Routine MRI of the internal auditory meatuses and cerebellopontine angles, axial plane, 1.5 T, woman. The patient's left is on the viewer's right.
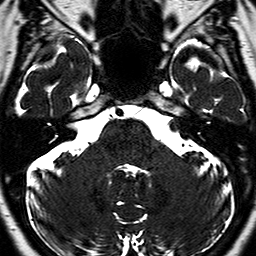
High-resolution T2-weighted (DRIVE) image, slice 26/50 from the bottom; slice spacing 0.7 mm.
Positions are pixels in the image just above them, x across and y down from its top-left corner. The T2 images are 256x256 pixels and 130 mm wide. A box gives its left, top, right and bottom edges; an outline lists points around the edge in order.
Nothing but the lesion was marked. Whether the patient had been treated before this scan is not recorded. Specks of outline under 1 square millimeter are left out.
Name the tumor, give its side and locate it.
Left vestibular schwannoma (acoustic neuroma): outline (184, 120), (181, 118), (176, 118), (173, 122), (171, 122), (170, 129), (172, 131), (177, 131), (180, 127), (182, 127), (182, 125), (184, 123). On this slice it is 8.4 mm along its longest axis and 5.7 mm across. Its signal is lower than that of CSF on this sequence.
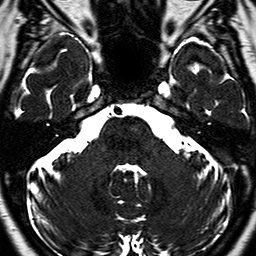
Slice 28 of 50, 1.4 mm higher.
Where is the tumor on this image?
Tumor: box [171, 125, 175, 130]. On this slice it is 2.9 mm along its longest axis and 2.3 mm across. This is the highest slice with a tumor outline.
These levels pass through the upper part of a left vestibular schwannoma (acoustic neuroma) that spans 6.3 mm from bottom to top.